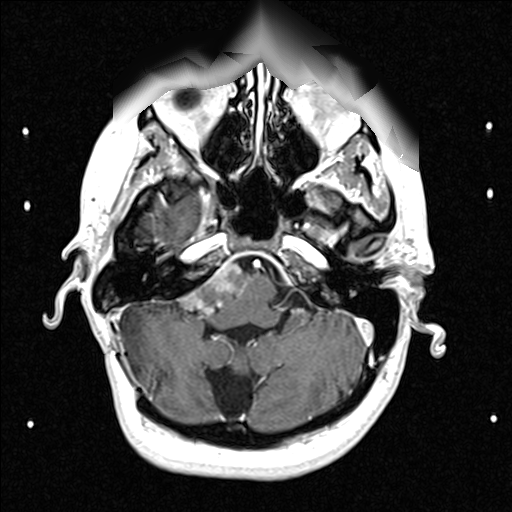
MRI through the posterior fossa, axial plane, 1.5 T. 42-year-old woman; planning study for stereotactic radiosurgery. Anterior is up and the patient's left is on the viewer's right.
Slice 36 of 120, contrast-enhanced T1-weighted (1.5 mm spacing, numbered from below).
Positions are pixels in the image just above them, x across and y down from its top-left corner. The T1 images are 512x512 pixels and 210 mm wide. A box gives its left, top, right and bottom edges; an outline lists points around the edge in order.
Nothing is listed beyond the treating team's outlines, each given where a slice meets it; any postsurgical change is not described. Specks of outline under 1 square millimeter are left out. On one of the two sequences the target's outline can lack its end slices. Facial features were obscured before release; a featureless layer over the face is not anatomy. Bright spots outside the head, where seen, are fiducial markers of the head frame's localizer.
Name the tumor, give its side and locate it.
Acoustic neuroma (vestibular schwannoma) on the right, box {"x1": 178, "y1": 263, "x2": 246, "y2": 312}. Longest in-plane diameter 29 mm, perpendicular width 17 mm. Enhancement is heterogeneous, with some poorly enhancing parts.
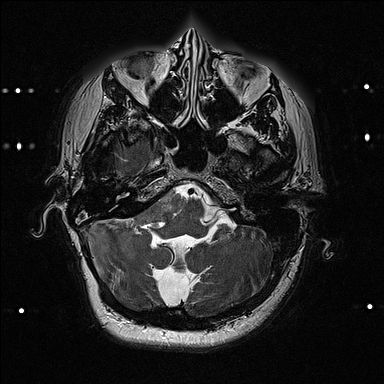
T2-weighted 3D turbo spin-echo image at about the same level (slice 19 of 40).
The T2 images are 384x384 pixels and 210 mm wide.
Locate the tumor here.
Tumor: box {"x1": 133, "y1": 190, "x2": 184, "y2": 226}. Longest in-plane diameter 29 mm, perpendicular width 16 mm. Compared with the bright fluid it appears gray.
This level passes through the lower part of the tumor, which is 26 mm tall in all.